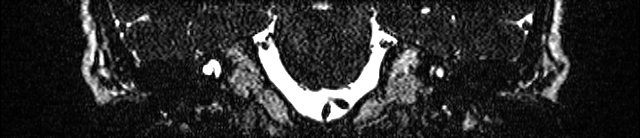
Coronal 1.5 T MRI through the temporal bones and posterior fossa of a female patient; standard radiological display. These are multiplanar reformats.
Slice 22 of 68, T2-weighted (0.4 mm spacing, numbered from anterior to posterior).
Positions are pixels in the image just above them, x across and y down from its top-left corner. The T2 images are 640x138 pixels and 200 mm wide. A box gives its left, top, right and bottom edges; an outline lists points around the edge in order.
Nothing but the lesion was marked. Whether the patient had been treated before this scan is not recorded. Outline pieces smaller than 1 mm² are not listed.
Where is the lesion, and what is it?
On the patient's left side there is an acoustic neuroma (vestibular schwannoma): box left=420, top=53, right=432, bottom=56. On this slice it is 3.8 mm along its longest axis and 1.3 mm across.
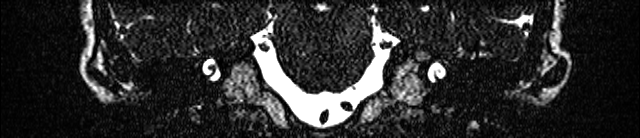
1.2 mm further back: slice 25/68.
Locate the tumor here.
Tumor: box left=414, top=51, right=440, bottom=62. On this slice it is 8.2 mm along its longest axis and 3.8 mm across.
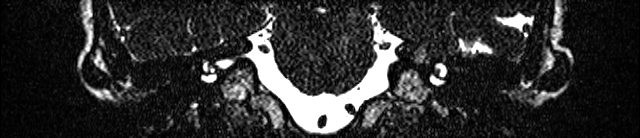
1.2 mm further back: slice 28/68.
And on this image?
Tumor: box left=411, top=46, right=448, bottom=75. On this slice it is 12 mm along its longest axis and 8.5 mm across. It is darker than the cerebrospinal fluid.
These levels pass through the front part of the tumor, which measures 13 mm from front to back in all.